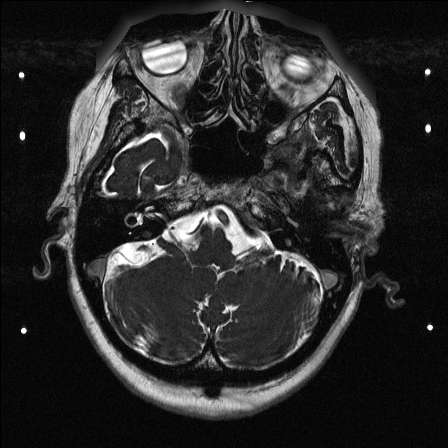
Axial MRI of the head at 1.5 T in a 73-year-old female patient, acquired for Gamma Knife radiosurgery planning. The patient's right is on the left of the image.
Slice 25 of 80, CISS (1.5 mm spacing, numbered from below).
Findings:
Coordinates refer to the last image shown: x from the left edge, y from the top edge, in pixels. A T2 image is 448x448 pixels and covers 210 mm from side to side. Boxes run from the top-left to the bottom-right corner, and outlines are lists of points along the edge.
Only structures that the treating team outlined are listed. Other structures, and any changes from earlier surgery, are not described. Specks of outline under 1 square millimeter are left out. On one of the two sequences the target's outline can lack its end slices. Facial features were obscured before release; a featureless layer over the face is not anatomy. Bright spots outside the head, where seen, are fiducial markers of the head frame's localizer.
Left cochlea: box (x1=287 y1=217 x2=298 y2=227).
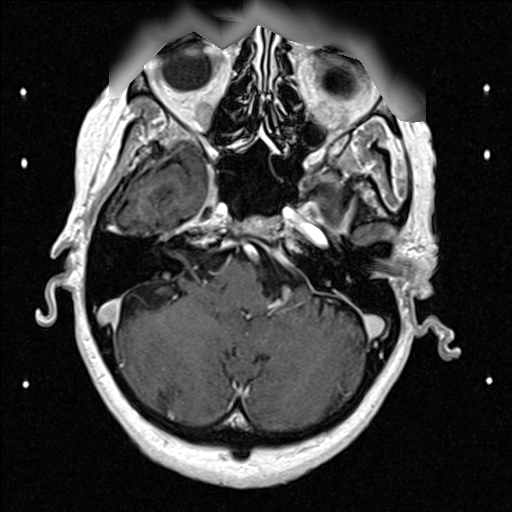
The matching contrast-enhanced T1-weighted 3D gradient-echo slice (35 of 120).
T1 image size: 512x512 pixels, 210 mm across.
Left cochlea: box (x1=325 y1=253 x2=339 y2=266).
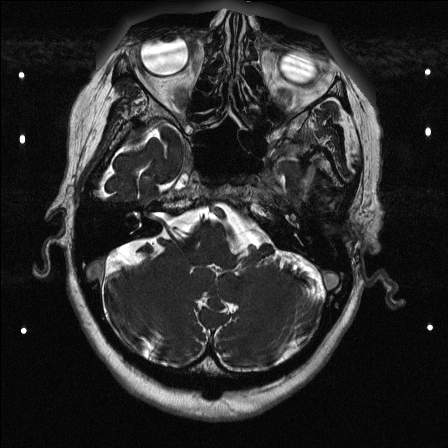
CISS, one slice higher (26/80).
Left cochlea: 2 parts, box (x1=285 y1=214 x2=298 y2=226); box (x1=290 y1=214 x2=296 y2=220).
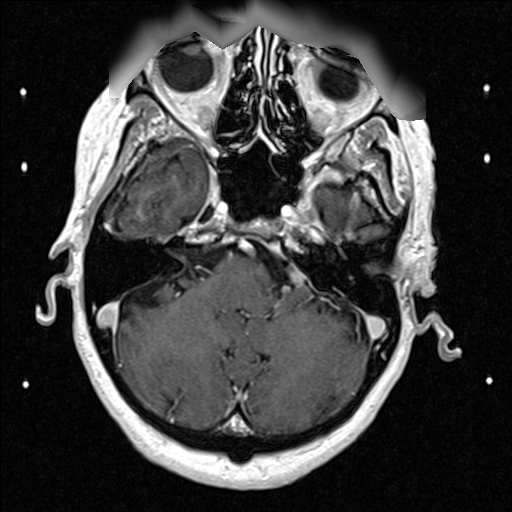
The matching contrast-enhanced T1-weighted 3D gradient-echo slice (36 of 120).
There is a left-sided vestibular schwannoma, box (x1=289 y1=269 x2=305 y2=287). Longest in-plane diameter 8.7 mm, perpendicular width 5 mm. The lesion enhances. This is the lowest slice with a tumor outline.
Left cochlea: box (x1=325 y1=251 x2=338 y2=263).
Summary:
These levels pass through the lower part of a left vestibular schwannoma that spans 14 mm from bottom to top.
The shortest distance from the tumor to the cochlea, over all slices, is 3.4 mm.